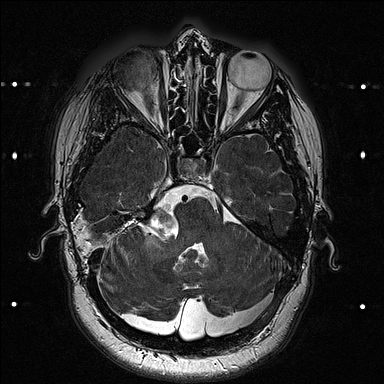
MRI through the posterior fossa, axial plane, 1.5 T. 43-year-old woman; planning study for stereotactic radiosurgery. Anterior is up and the patient's left is on the viewer's right.
Slice 27 of 40, T2-weighted 3D turbo spin-echo (1.5 mm spacing, numbered from below).
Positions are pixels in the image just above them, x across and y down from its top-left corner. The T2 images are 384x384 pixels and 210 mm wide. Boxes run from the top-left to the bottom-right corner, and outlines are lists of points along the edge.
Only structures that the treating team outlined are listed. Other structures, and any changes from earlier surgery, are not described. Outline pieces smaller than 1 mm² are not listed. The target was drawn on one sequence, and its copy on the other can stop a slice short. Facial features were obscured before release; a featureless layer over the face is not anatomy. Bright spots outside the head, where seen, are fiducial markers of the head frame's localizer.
Right vestibular schwannoma: outline (175, 240), (171, 243), (165, 242), (156, 233), (143, 224), (146, 218), (158, 207), (162, 208), (168, 212), (174, 215), (177, 219), (177, 232). It measures 21 x 18 mm on this slice (longest diameter and the width at right angles to it).
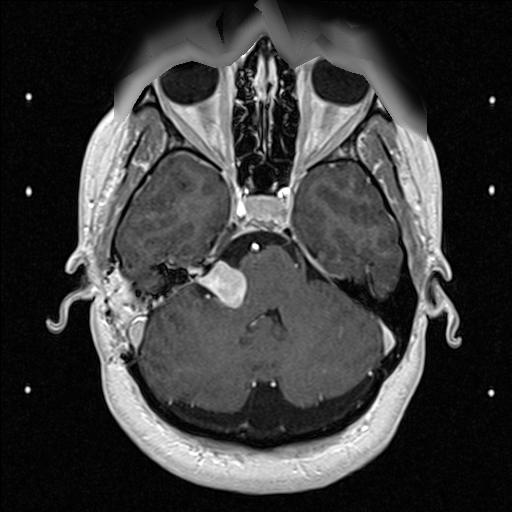
The matching contrast-enhanced T1-weighted slice (42 of 120).
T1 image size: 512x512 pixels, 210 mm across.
Tumor: 2 parts, outline (201, 282), (216, 263), (219, 260), (224, 262), (232, 267), (242, 271), (247, 278), (243, 304), (238, 309), (229, 308), (217, 295); box [188, 267, 202, 275]. The lesion enhances fairly homogeneously.
This level passes through the upper part of a right vestibular schwannoma that spans 24 mm from bottom to top.